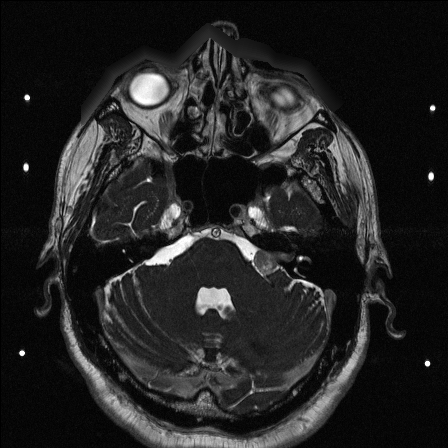
MRI through the posterior fossa, axial plane, 1.5 T. 67-year-old man; planning study for stereotactic radiosurgery. Anterior is up and the patient's left is on the viewer's right.
Slice 28 of 80, CISS (1.5 mm spacing, numbered from below).
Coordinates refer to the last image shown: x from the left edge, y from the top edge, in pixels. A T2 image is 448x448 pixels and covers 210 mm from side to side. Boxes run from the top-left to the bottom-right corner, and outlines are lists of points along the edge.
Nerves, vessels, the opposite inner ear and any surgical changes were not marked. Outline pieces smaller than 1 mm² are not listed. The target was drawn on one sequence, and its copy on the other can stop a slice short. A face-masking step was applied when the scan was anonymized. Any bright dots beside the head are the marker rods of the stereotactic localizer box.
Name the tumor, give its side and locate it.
There is a left-sided acoustic neuroma (vestibular schwannoma), outline (x=289, y=257), (x=287, y=260), (x=277, y=259), (x=277, y=266), (x=274, y=271), (x=269, y=275), (x=265, y=275), (x=262, y=273), (x=256, y=266), (x=253, y=261), (x=256, y=253), (x=261, y=250), (x=272, y=253), (x=277, y=253), (x=283, y=254). It measures 17 x 12 mm on this slice (longest diameter and the width at right angles to it). Compared with the bright fluid it appears gray.
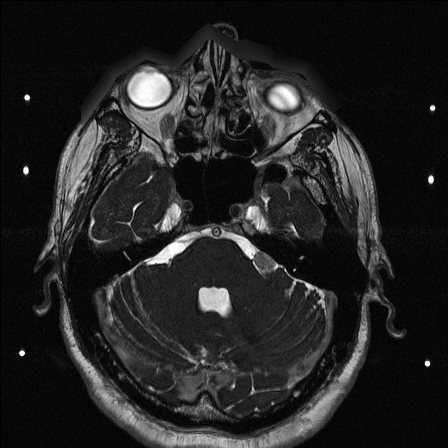
Next slice up, CISS (29 of 80).
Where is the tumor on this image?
Tumor: outline (x=270, y=273), (x=267, y=272), (x=261, y=270), (x=255, y=265), (x=254, y=261), (x=254, y=255), (x=257, y=253), (x=260, y=251), (x=269, y=255), (x=274, y=259), (x=276, y=263), (x=275, y=263), (x=274, y=268). It measures 11 x 8.7 mm on this slice (longest diameter and the width at right angles to it). It is darker than the cerebrospinal fluid.
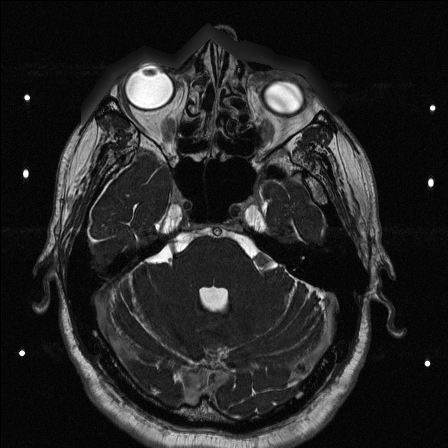
Next slice up, CISS (30 of 80).
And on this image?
Tumor: outline (x=269, y=266), (x=264, y=268), (x=259, y=267), (x=255, y=259), (x=257, y=255), (x=261, y=252), (x=266, y=254), (x=271, y=261). It measures 8.1 x 7.4 mm on this slice (longest diameter and the width at right angles to it).
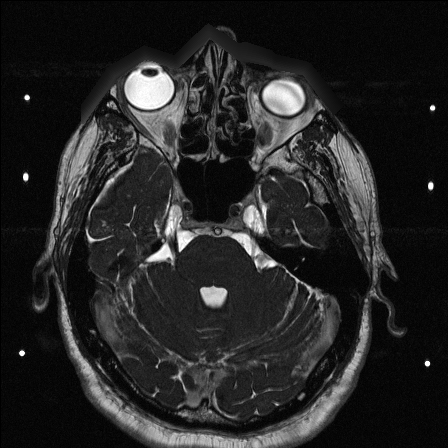
Next slice up, CISS (31 of 80).
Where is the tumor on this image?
Tumor: box x1=258, y1=256, x2=265, y2=262. It measures 3.4 x 2.7 mm on this slice (longest diameter and the width at right angles to it).
These levels pass through the upper part of the tumor, which is 12 mm tall in all.